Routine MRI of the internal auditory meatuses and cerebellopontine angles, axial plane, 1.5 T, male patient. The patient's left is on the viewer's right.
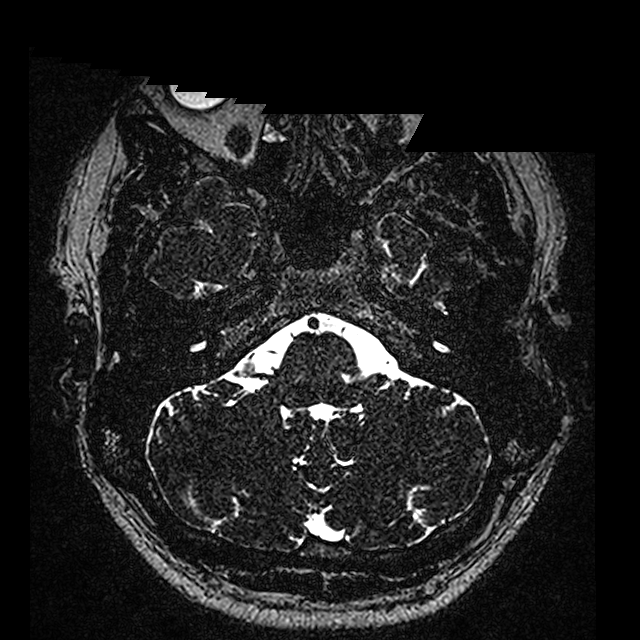
Heavily T2-weighted, slice 29 of 72 (counted upward, 0.6 mm apart).
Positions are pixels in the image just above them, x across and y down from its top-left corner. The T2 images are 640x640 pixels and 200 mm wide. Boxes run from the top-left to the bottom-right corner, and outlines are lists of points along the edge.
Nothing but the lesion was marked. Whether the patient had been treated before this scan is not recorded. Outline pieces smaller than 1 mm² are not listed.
Right vestibular schwannoma: box x1=242, y1=364, x2=256, y2=377. On this slice it is 5.1 mm along its longest axis and 4.9 mm across. This slice clips the lower edge of the tumor.
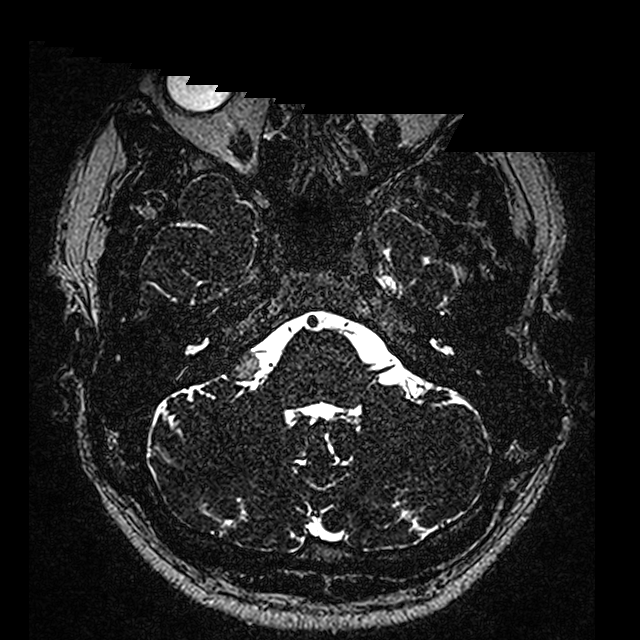
1.2 mm higher: slice 31/72.
The tumor on this image: outline (x=255, y=353), (x=252, y=353), (x=252, y=352), (x=242, y=353), (x=232, y=363), (x=232, y=367), (x=230, y=371), (x=230, y=378), (x=233, y=381), (x=244, y=382), (x=247, y=380), (x=251, y=380), (x=254, y=377), (x=256, y=371), (x=259, y=369), (x=259, y=360). On this slice it is 11 mm along its longest axis and 8.1 mm across. It is darker than the cerebrospinal fluid.
These levels pass through the lower part of the tumor, which is 11 mm tall in all.